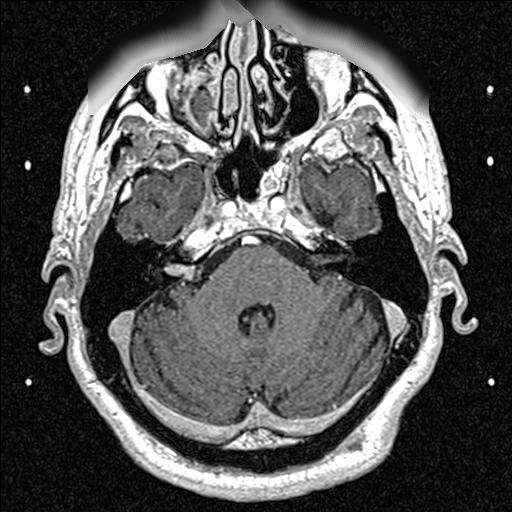
Stereotactic planning MRI (1.5 T), axial, 62-year-old man. Standard radiological display.
Contrast-enhanced T1-weighted image, slice 30/160 from the bottom; slice spacing 1 mm.
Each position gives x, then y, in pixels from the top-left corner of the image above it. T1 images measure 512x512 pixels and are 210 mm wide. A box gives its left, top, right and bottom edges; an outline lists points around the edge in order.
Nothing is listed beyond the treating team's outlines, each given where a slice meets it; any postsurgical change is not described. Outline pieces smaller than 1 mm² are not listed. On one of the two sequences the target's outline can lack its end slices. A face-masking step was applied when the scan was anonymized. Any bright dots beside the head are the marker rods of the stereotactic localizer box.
On the patient's right side there is a vestibular schwannoma (acoustic neuroma): outline [164,268], [170,265], [182,265], [193,268], [198,272], [200,275], [200,278], [198,280], [195,281], [184,279], [184,274], [179,276], [171,275], [164,270]. Longest in-plane diameter 15 mm, perpendicular width 5.4 mm. It is bright after contrast.
The right cochlea: box {"left": 161, "top": 257, "right": 175, "bottom": 266}.
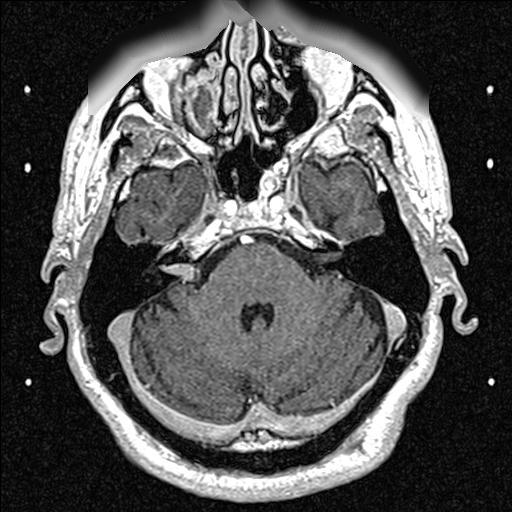
Next slice up, contrast-enhanced T1-weighted (31 of 160).
Tumor: outline [161,268], [175,264], [189,264], [200,272], [201,276], [196,281], [187,281], [183,280], [181,275], [167,273], [162,270]. Longest in-plane diameter 17 mm, perpendicular width 7 mm.
The right cochlea: box {"left": 161, "top": 258, "right": 173, "bottom": 266}.
Right vestibular schwannoma (acoustic neuroma), 17 x 7 mm at its widest on T1, 7 mm craniocaudally; volume 0.34 cm³.
At its closest, the tumor reaches to within a millimeter of the cochlea.